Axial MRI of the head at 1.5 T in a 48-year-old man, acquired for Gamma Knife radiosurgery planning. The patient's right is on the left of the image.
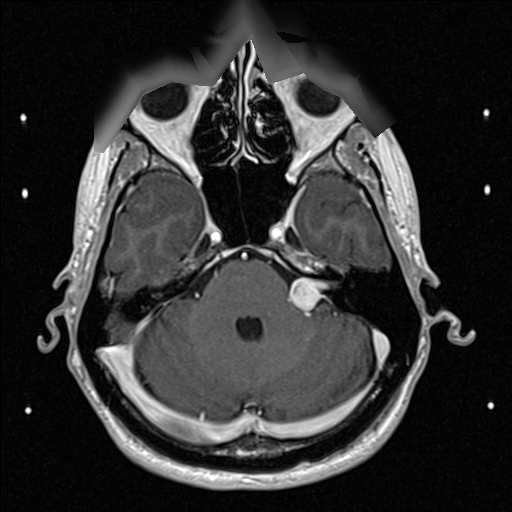
Slice 39 of 120, contrast-enhanced T1-weighted 3D gradient-echo (1.5 mm spacing, numbered from below).
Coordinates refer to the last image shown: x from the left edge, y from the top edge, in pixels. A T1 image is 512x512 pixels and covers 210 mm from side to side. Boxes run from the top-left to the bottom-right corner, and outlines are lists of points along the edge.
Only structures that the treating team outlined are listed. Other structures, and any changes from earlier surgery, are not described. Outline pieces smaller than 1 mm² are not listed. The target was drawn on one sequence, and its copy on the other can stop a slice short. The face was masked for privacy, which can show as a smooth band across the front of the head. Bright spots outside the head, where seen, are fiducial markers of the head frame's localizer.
Vestibular schwannoma on the left, box {"left": 289, "top": 279, "right": 328, "bottom": 312}. It measures 17 x 14 mm on this slice (longest diameter and the width at right angles to it). The lesion enhances fairly homogeneously.
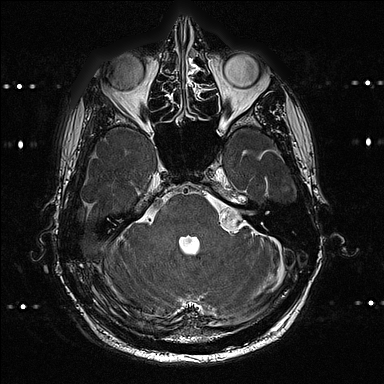
High-resolution T2-weighted image at about the same level (slice 28 of 40).
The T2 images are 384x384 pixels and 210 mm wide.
Tumor: box {"left": 220, "top": 207, "right": 245, "bottom": 232}. It measures 14 x 14 mm on this slice (longest diameter and the width at right angles to it).
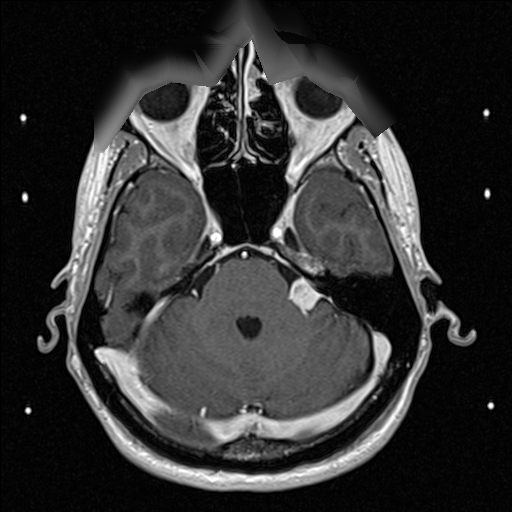
Next slice up, contrast-enhanced T1-weighted 3D gradient-echo (40 of 120).
Tumor: box {"left": 290, "top": 278, "right": 320, "bottom": 310}. It measures 14 x 12 mm on this slice (longest diameter and the width at right angles to it).
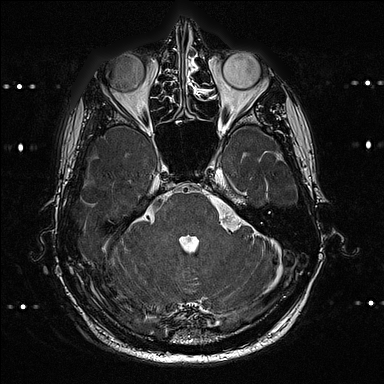
High-resolution T2-weighted image at about the same level (slice 29 of 40).
Tumor: box {"left": 221, "top": 208, "right": 242, "bottom": 231}. It measures 13 x 10 mm on this slice (longest diameter and the width at right angles to it).
These levels pass through the upper part of the tumor, which is 16 mm tall in all.